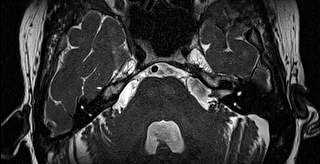
Routine clinical MRI of the inner ear region (axial, 3 T), female patient; right side of the patient on the left.
Heavily T2-weighted, slice 54 of 80 (counted upward, 0.5 mm apart).
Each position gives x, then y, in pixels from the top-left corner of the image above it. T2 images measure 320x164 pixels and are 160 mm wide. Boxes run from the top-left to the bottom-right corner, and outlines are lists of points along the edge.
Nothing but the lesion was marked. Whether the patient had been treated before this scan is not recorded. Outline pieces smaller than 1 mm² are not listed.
Acoustic neuroma (vestibular schwannoma) on the left, box x1=211, y1=91, x2=218, y2=96. On this slice it is 3.9 mm along its longest axis and 3.3 mm across.
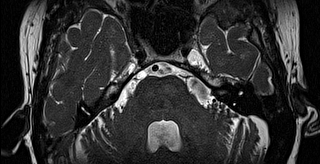
Slice 56 of 80.
Schwannoma, box x1=212, y1=91, x2=221, y2=96. On this slice it is 4.8 mm along its longest axis and 2.8 mm across. The tumor's outline ends on this slice.
These levels pass through the upper part of the tumor, which is 5.5 mm tall in all.